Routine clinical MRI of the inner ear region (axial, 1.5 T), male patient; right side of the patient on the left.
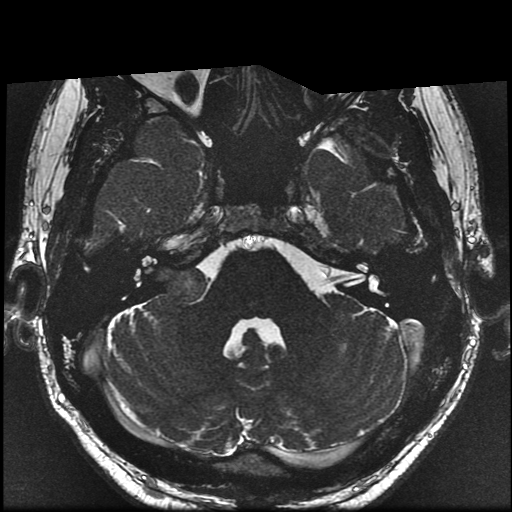
FIESTA, slice 19 of 56 (counted upward, 0.5 mm apart).
Findings:
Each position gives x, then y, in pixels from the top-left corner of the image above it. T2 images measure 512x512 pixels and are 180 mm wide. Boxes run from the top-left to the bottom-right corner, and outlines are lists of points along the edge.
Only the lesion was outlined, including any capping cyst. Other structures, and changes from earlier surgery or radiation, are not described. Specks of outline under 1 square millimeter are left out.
There is a right-sided vestibular schwannoma (acoustic neuroma), box (x1=152 y1=265 x2=208 y2=304). It measures 21 x 14 mm on this slice (longest diameter and the width at right angles to it). It is darker than the cerebrospinal fluid.
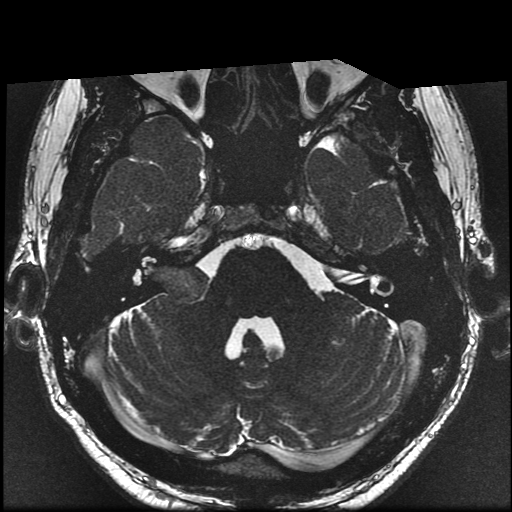
1 mm higher: slice 21/56.
Tumor: box (x1=149 y1=265 x2=209 y2=303). It measures 22 x 13 mm on this slice (longest diameter and the width at right angles to it).
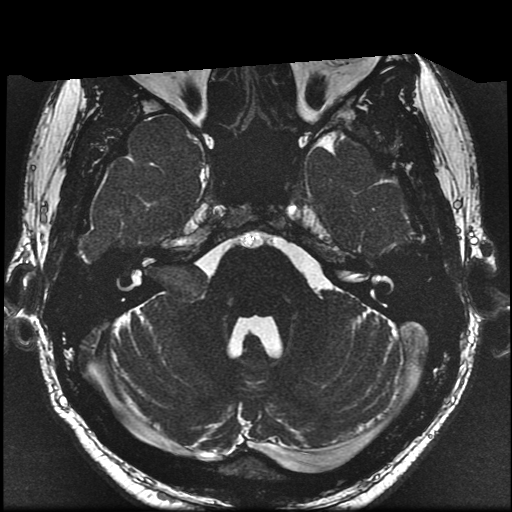
1 mm higher: slice 23/56.
Tumor: box (x1=147 y1=263 x2=210 y2=300). It measures 23 x 13 mm on this slice (longest diameter and the width at right angles to it). Compared with the bright fluid it appears gray.
IMPRESSION:
These levels pass through the middle part of the tumor, which is 12 mm tall in all.